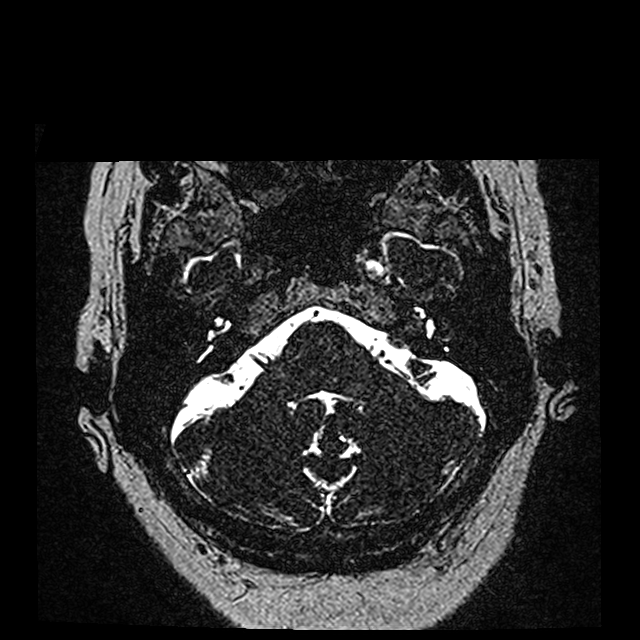
Axial MRI of the internal auditory canals at 1.5 T in a female patient, from routine clinical care. The patient's right is on the left of the image. The slices are somewhat oblique; heights and depths follow the stack.
High-resolution T2-weighted (SPACE), slice 28 of 72 (counted upward, 0.6 mm apart).
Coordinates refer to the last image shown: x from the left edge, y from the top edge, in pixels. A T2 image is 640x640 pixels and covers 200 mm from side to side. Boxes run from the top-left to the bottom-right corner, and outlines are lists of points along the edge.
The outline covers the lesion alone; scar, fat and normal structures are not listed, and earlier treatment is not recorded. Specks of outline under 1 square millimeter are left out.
Left acoustic neuroma (vestibular schwannoma): outline (x=419, y=314), (x=412, y=314), (x=409, y=319), (x=393, y=327), (x=389, y=335), (x=389, y=342), (x=392, y=344), (x=393, y=347), (x=401, y=347), (x=406, y=341), (x=413, y=339), (x=416, y=335), (x=418, y=335), (x=418, y=333), (x=422, y=329), (x=422, y=322), (x=420, y=320). Longest in-plane diameter 13 mm, perpendicular width 7.6 mm. It is darker than the cerebrospinal fluid.
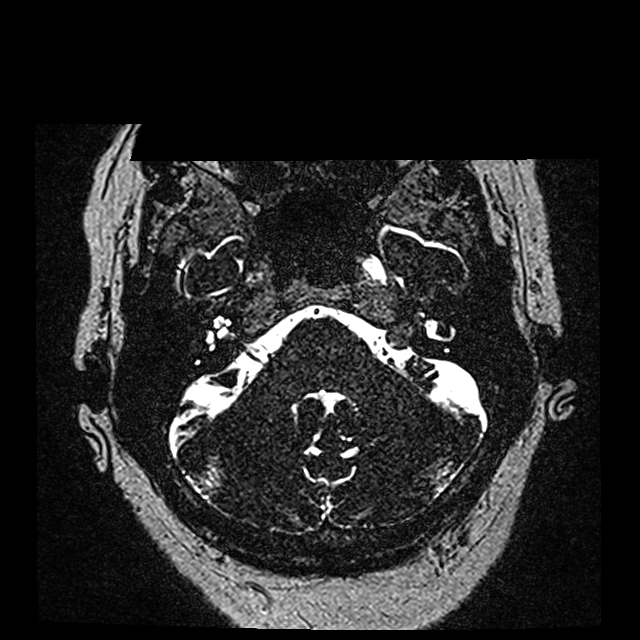
Slice 30 of 72.
Schwannoma, outline (x=422, y=319), (x=411, y=317), (x=406, y=320), (x=401, y=320), (x=395, y=323), (x=388, y=330), (x=386, y=341), (x=389, y=347), (x=393, y=349), (x=405, y=348), (x=408, y=342), (x=415, y=335), (x=416, y=331), (x=421, y=327), (x=423, y=323). Longest in-plane diameter 14 mm, perpendicular width 7.9 mm.
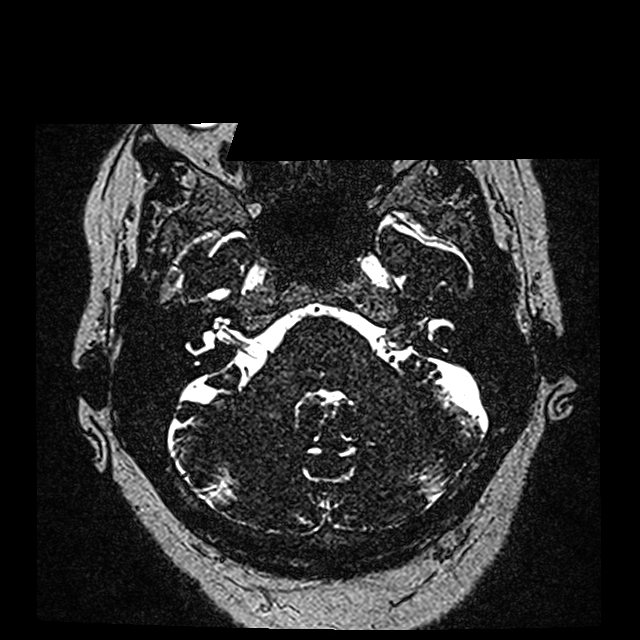
Slice 32 of 72.
Schwannoma, outline (x=420, y=326), (x=415, y=322), (x=407, y=321), (x=393, y=327), (x=390, y=330), (x=387, y=330), (x=385, y=338), (x=388, y=348), (x=391, y=351), (x=402, y=351), (x=406, y=349), (x=416, y=338), (x=416, y=335), (x=420, y=330). Longest in-plane diameter 12 mm, perpendicular width 8.2 mm.
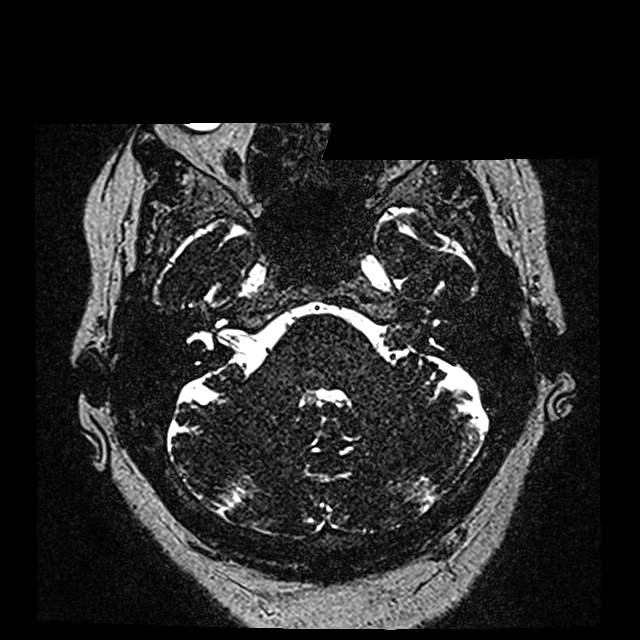
Slice 34 of 72.
Schwannoma, outline (x=422, y=323), (x=420, y=323), (x=419, y=321), (x=400, y=322), (x=388, y=326), (x=384, y=339), (x=389, y=349), (x=391, y=351), (x=402, y=351), (x=415, y=343), (x=420, y=333), (x=422, y=332). Longest in-plane diameter 13 mm, perpendicular width 9.3 mm.
These levels pass through the middle part of a left acoustic neuroma (vestibular schwannoma) that spans 7.2 mm from bottom to top.